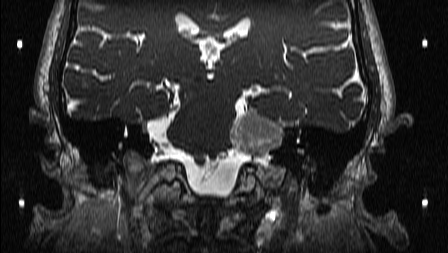
Coronal reformats of a 1.5 T MRI of the head in a 51-year-old man, acquired in the axial plane for Gamma Knife radiosurgery planning. The head is up and the patient's right is on the left of the image.
Coronal view 1/3 (anterior first), CISS.
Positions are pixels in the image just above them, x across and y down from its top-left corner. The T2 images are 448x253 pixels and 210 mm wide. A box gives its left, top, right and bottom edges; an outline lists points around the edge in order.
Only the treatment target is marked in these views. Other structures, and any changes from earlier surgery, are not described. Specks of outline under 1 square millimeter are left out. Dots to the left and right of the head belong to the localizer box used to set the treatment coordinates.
Vestibular schwannoma (acoustic neuroma) on the left, box (x1=229 y1=111 x2=284 y2=158). Transverse 26 mm, craniocaudal 22 mm in this plane. Compared with the bright fluid it appears gray.
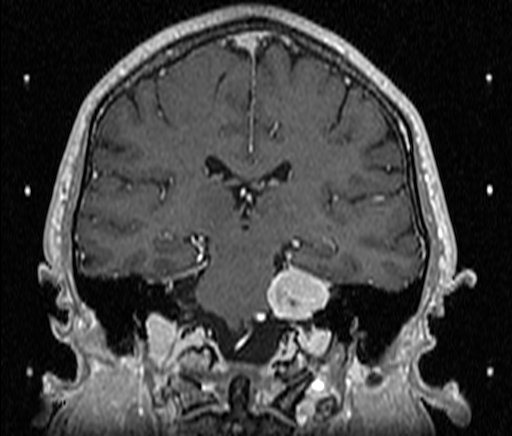
Post-gadolinium T1-weighted, same coronal plane.
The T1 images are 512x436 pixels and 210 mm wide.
Tumor: box (x1=267 y1=267 x2=329 y2=320). Transverse 25 mm, craniocaudal 22 mm in this plane. It is bright after contrast.
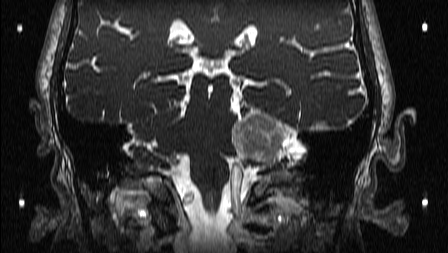
Coronal view 2/3 (anterior first), CISS.
Tumor: box (x1=231 y1=113 x2=288 y2=164). Transverse 27 mm, craniocaudal 24 mm in this plane. It is darker than the cerebrospinal fluid.
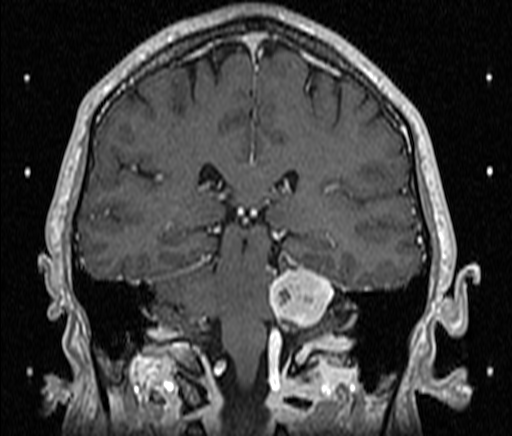
Post-gadolinium T1-weighted, same coronal plane.
Tumor: box (x1=269 y1=269 x2=334 y2=328). Transverse 27 mm, craniocaudal 24 mm in this plane.
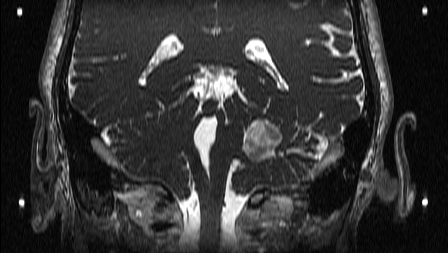
Coronal view 3/3 (anterior first), CISS.
Tumor: box (x1=243 y1=119 x2=282 y2=162). Transverse 18 mm, craniocaudal 20 mm in this plane. Its signal is lower than that of CSF on this sequence.
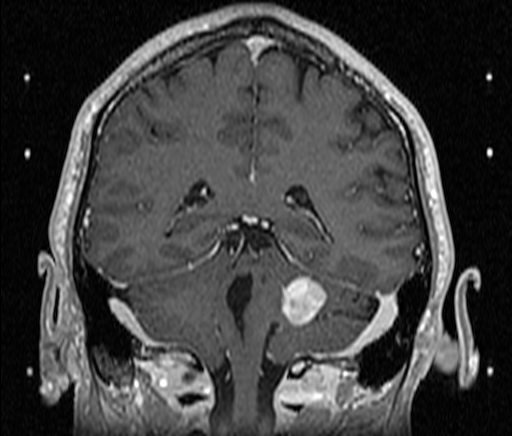
Post-gadolinium T1-weighted, same coronal plane.
Tumor: box (x1=282 y1=277 x2=327 y2=325). Transverse 18 mm, craniocaudal 20 mm in this plane. Enhancement is strong and mostly uniform.
From the outlines on all axial T1 slices, the tumor spans 29 mm from side to side, 30 mm from front to back and 26 mm from bottom to top; its volume is 9.7 cm³.